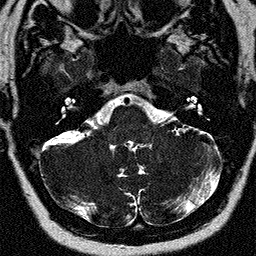
Axial MRI of the internal auditory canals at 1 T in a female patient, from routine clinical care. The patient's right is on the left of the image.
Thin-slice T2-weighted, slice 11 of 30 (counted upward, 0.7 mm apart).
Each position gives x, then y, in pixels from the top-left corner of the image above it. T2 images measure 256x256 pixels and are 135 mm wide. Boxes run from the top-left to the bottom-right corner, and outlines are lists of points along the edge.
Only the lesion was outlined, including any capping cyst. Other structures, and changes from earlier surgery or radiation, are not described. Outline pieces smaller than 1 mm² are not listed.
On the patient's right side there is an acoustic neuroma (vestibular schwannoma): box (x1=87 y1=115 x2=97 y2=121). Longest in-plane diameter 5.6 mm, perpendicular width 2.7 mm. This slice clips the lower edge of the tumor.
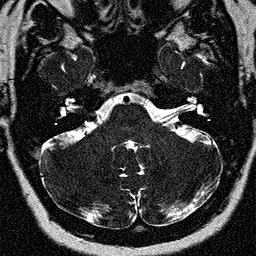
1.4 mm higher: slice 13/30.
Tumor: outline (76,110), (76,112), (81,114), (82,117), (84,119), (86,119), (87,122), (93,122), (96,120), (96,113), (93,110), (90,110), (88,108), (80,108), (80,109). Longest in-plane diameter 12 mm, perpendicular width 7 mm. Compared with the bright fluid it appears gray.
These levels pass through the lower part of the tumor, which is 6.3 mm tall in all.